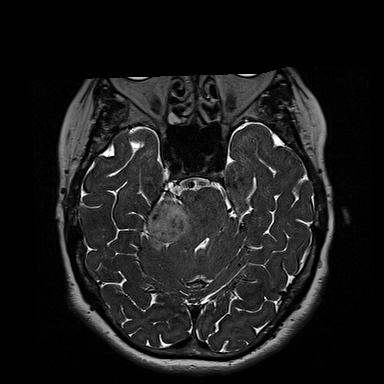
Axial MRI of the internal auditory canals at 3 T in a female patient, from routine clinical care. The patient's right is on the left of the image.
Slice 64 of 88, high-resolution T2-weighted (SPACE) (0.5 mm spacing, numbered from below).
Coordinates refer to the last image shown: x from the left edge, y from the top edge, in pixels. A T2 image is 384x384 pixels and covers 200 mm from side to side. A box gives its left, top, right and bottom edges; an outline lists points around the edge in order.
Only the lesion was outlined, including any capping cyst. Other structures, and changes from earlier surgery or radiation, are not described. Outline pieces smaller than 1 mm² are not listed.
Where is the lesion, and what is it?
Right acoustic neuroma (vestibular schwannoma): outline (x=174, y=203), (x=160, y=202), (x=156, y=204), (x=153, y=210), (x=148, y=214), (x=147, y=227), (x=152, y=234), (x=152, y=238), (x=149, y=240), (x=150, y=245), (x=159, y=248), (x=161, y=247), (x=162, y=242), (x=170, y=242), (x=176, y=239), (x=184, y=231), (x=186, y=216), (x=183, y=210). It measures 25 x 20 mm on this slice (longest diameter and the width at right angles to it). Compared with the bright fluid it appears gray.
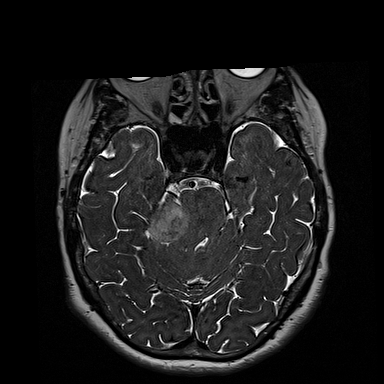
Slice 66 of 88, 1 mm higher.
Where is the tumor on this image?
Schwannoma, outline (x=176, y=203), (x=166, y=202), (x=160, y=206), (x=155, y=216), (x=148, y=224), (x=149, y=233), (x=160, y=242), (x=172, y=242), (x=184, y=235), (x=189, y=228), (x=189, y=215), (x=187, y=211). It measures 23 x 20 mm on this slice (longest diameter and the width at right angles to it).
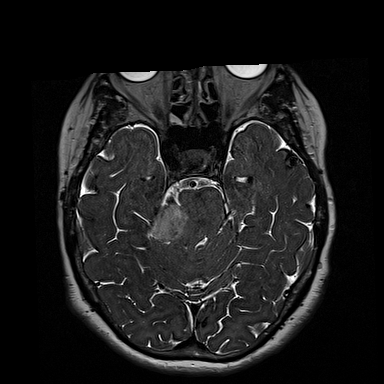
Slice 68 of 88, 1 mm higher.
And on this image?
Schwannoma, outline (x=179, y=204), (x=170, y=204), (x=170, y=206), (x=167, y=206), (x=165, y=210), (x=153, y=217), (x=153, y=228), (x=149, y=231), (x=150, y=235), (x=157, y=239), (x=175, y=240), (x=182, y=235), (x=185, y=227), (x=185, y=215), (x=181, y=212). It measures 22 x 17 mm on this slice (longest diameter and the width at right angles to it).
These levels pass through the upper part of a right acoustic neuroma (vestibular schwannoma) that spans 34 mm from bottom to top.